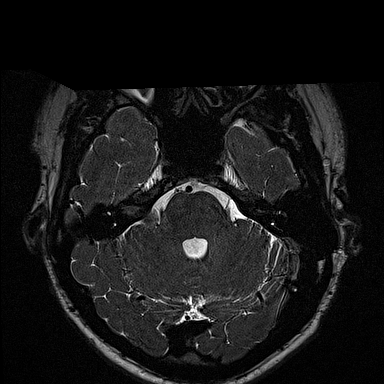
Routine clinical MRI of the inner ear region (axial, 3 T), man; right side of the patient on the left.
Heavily T2-weighted, slice 41 of 72 (counted upward, 0.5 mm apart).
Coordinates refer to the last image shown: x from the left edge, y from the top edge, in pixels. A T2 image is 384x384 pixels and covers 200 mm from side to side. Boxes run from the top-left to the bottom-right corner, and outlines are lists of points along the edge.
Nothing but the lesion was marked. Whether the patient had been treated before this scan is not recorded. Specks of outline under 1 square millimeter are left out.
Acoustic neuroma (vestibular schwannoma) on the right, 2 parts, outline (121,209), (121,212), (126,215), (134,215), (134,216), (142,215), (142,209), (140,208), (140,206), (123,206); outline (153,213), (151,213), (146,219), (144,219), (144,222), (147,223), (148,226), (154,225), (154,223), (156,223), (156,218). Its signal is lower than that of CSF on this sequence.
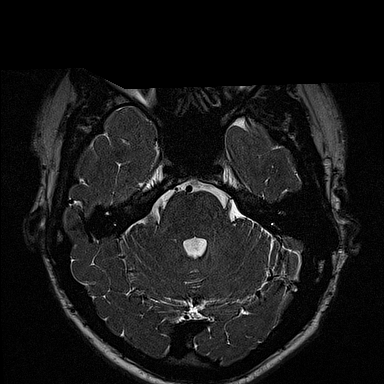
1 mm higher: slice 43/72.
Schwannoma, 2 parts, box (x1=146 y1=213 x2=155 y2=222); box (x1=126 y1=208 x2=132 y2=212).
These levels pass through the upper part of the tumor, which is 12 mm tall in all.